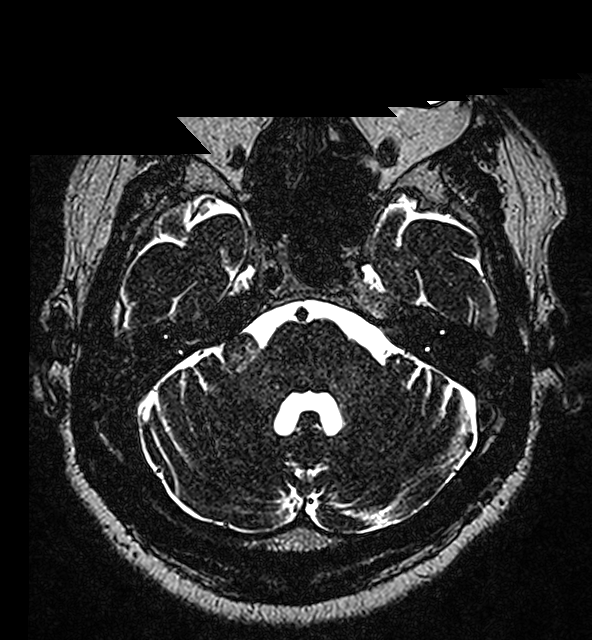
Routine MRI of the internal auditory meatuses and cerebellopontine angles, axial plane, 1.5 T, man. The patient's left is on the viewer's right.
T2-weighted 3D SPACE image, slice 47/72 from the bottom; slice spacing 0.6 mm.
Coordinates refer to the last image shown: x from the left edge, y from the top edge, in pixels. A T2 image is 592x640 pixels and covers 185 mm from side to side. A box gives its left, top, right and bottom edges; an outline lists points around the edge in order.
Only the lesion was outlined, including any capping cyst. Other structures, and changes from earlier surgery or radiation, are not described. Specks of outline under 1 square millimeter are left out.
Acoustic neuroma (vestibular schwannoma) on the right, outline (x=251, y=334), (x=240, y=333), (x=226, y=342), (x=226, y=346), (x=223, y=350), (x=223, y=360), (x=233, y=374), (x=242, y=374), (x=244, y=370), (x=259, y=356), (x=259, y=343). Longest in-plane diameter 14 mm, perpendicular width 11 mm. Compared with the bright fluid it appears gray.
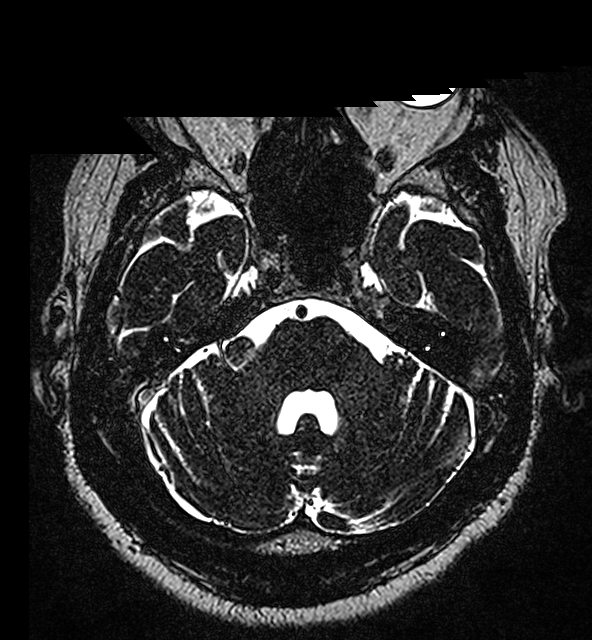
Slice 49 of 72, 1.2 mm higher.
The tumor on this image: outline (x=249, y=336), (x=240, y=335), (x=238, y=336), (x=237, y=339), (x=231, y=342), (x=228, y=342), (x=226, y=346), (x=226, y=356), (x=228, y=357), (x=229, y=361), (x=234, y=366), (x=240, y=366), (x=245, y=360), (x=245, y=358), (x=254, y=350), (x=254, y=342), (x=249, y=338). Longest in-plane diameter 10 mm, perpendicular width 8.3 mm.
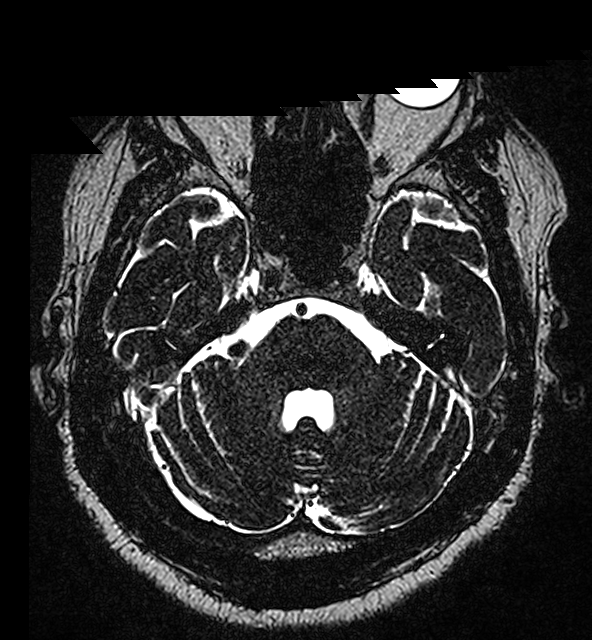
Slice 51 of 72, 1.2 mm higher.
The tumor on this image: box x1=229, y1=342, x2=246, y2=358. Longest in-plane diameter 6.6 mm, perpendicular width 4.9 mm.
These levels pass through the upper part of a right acoustic neuroma (vestibular schwannoma) that spans 13 mm from bottom to top.